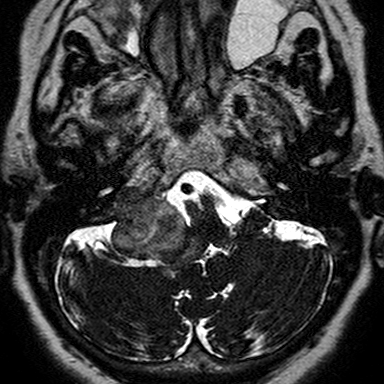
Axial 1.5 T MRI through the temporal bones and posterior fossa of a woman; standard radiological display.
Slice 36 of 90, T2-weighted 3D DRIVE (0.6 mm spacing, numbered from below).
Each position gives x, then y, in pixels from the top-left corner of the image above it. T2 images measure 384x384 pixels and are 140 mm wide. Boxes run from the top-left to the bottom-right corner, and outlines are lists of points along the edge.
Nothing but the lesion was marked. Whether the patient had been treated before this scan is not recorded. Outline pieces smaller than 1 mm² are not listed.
Vestibular schwannoma on the right, outline (117 193), (113 203), (117 220), (108 223), (105 237), (114 252), (123 259), (125 267), (158 267), (184 253), (189 232), (177 209), (161 197), (142 196), (135 188), (125 188). Longest in-plane diameter 33 mm, perpendicular width 28 mm. Its signal is lower than that of CSF on this sequence.
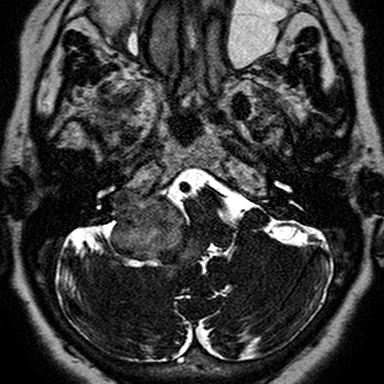
Slice 38 of 90.
Tumor: outline (112 195), (113 218), (102 230), (111 251), (122 257), (124 266), (157 267), (184 250), (188 242), (188 227), (184 215), (170 199), (141 196), (129 190), (120 190). Longest in-plane diameter 33 mm, perpendicular width 30 mm.
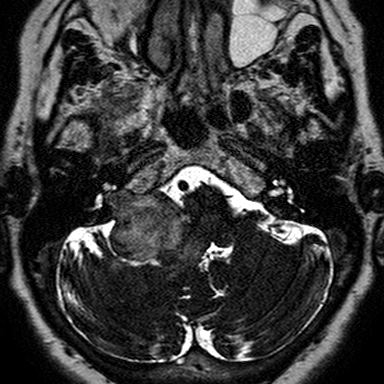
Slice 40 of 90.
Tumor: outline (104 194), (103 199), (114 215), (104 226), (104 235), (123 260), (161 265), (165 258), (175 256), (190 238), (192 218), (164 192), (155 190), (134 195), (117 190). Longest in-plane diameter 35 mm, perpendicular width 29 mm. Compared with the bright fluid it appears gray.
These levels pass through the middle part of a right vestibular schwannoma that spans 32 mm from bottom to top.